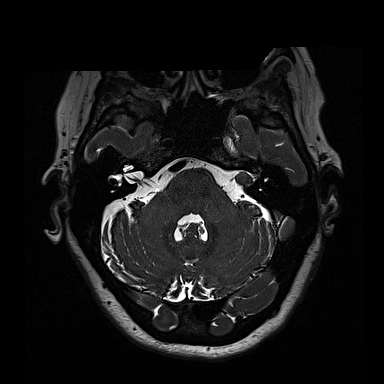
Axial MRI of the internal auditory canals at 3 T in a female patient, from routine clinical care. The patient's right is on the left of the image.
Slice 38 of 64, high-resolution T2-weighted (SPACE) (0.5 mm spacing, numbered from below).
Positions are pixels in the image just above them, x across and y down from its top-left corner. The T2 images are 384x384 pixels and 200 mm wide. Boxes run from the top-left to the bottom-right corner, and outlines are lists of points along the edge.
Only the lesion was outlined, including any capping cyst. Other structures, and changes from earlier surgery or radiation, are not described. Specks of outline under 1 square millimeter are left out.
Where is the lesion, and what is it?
On the patient's left side there is a vestibular schwannoma: outline [235, 176], [236, 182], [242, 186], [251, 186], [251, 185], [253, 185], [253, 179], [246, 172], [240, 172], [237, 176]. Longest in-plane diameter 10 mm, perpendicular width 7.4 mm. Its signal is lower than that of CSF on this sequence.
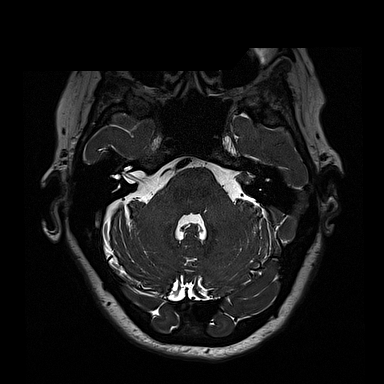
Slice 40 of 64, 1 mm higher.
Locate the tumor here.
Tumor: outline [236, 175], [236, 179], [238, 181], [240, 181], [242, 184], [245, 184], [245, 185], [250, 185], [251, 184], [251, 179], [248, 176], [247, 172], [242, 172], [242, 173]. Longest in-plane diameter 9 mm, perpendicular width 6.6 mm. Compared with the bright fluid it appears gray.
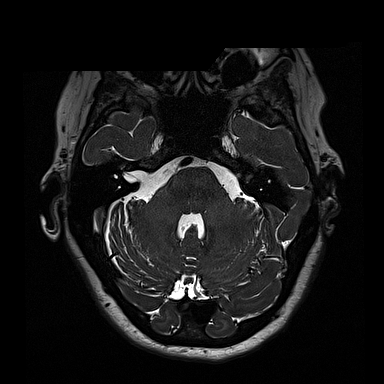
Slice 42 of 64, 1 mm higher.
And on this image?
Tumor: box left=246, top=174, right=253, bottom=181. Longest in-plane diameter 4.4 mm, perpendicular width 3.2 mm. This slice clips the upper edge of the tumor.
These levels pass through the upper part of the tumor, which is 7 mm tall in all.